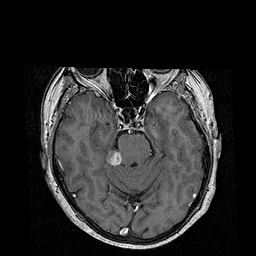
Routine MRI of the internal auditory meatuses and cerebellopontine angles, axial plane, 1 T, female patient. The patient's left is on the viewer's right.
Slice 30 of 90, contrast-enhanced T1-weighted (2 mm spacing, numbered from below).
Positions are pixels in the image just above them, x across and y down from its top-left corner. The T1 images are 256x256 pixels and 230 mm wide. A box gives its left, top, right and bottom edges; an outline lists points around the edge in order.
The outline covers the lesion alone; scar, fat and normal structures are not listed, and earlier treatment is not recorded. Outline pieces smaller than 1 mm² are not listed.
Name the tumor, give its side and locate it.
Vestibular schwannoma on the right, outline (108, 151), (108, 155), (106, 157), (106, 163), (111, 167), (119, 166), (122, 162), (121, 153), (118, 152), (117, 150). On this slice it is 17 mm along its longest axis and 16 mm across. Enhancement is heterogeneous, with some poorly enhancing parts.
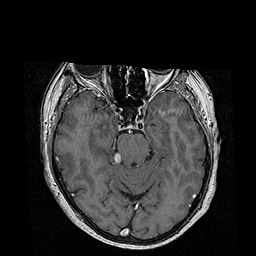
Slice 31 of 90, 2 mm higher.
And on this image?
Schwannoma, outline (116, 153), (114, 156), (115, 163), (120, 163), (121, 162), (121, 155). On this slice it is 9.5 mm along its longest axis and 7.5 mm across. Enhancement is strong and mostly uniform.
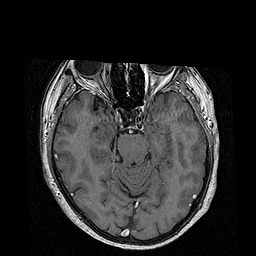
Slice 32 of 90, 2 mm higher.
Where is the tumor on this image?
Schwannoma, box [116, 156, 120, 162]. On this slice it is 5.6 mm along its longest axis and 4.7 mm across. This is the highest slice with a tumor outline.
These levels pass through the upper part of a right vestibular schwannoma that spans 28 mm from bottom to top.